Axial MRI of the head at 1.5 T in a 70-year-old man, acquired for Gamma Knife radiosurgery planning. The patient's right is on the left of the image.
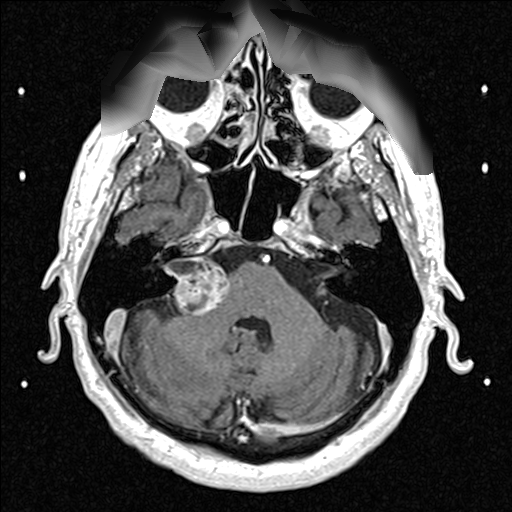
Contrast-enhanced T1-weighted 3D gradient-echo, slice 34 of 120 (counted upward, 1.5 mm apart).
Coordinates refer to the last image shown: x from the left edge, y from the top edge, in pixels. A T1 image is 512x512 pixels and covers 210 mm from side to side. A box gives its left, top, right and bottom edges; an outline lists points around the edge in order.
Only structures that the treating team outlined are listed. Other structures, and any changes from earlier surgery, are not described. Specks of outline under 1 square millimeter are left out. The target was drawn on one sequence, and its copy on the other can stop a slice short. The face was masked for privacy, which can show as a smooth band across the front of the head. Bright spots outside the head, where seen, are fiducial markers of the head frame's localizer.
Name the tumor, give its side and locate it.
On the patient's right side there is a vestibular schwannoma: outline (228, 294), (209, 313), (188, 313), (177, 306), (174, 287), (179, 279), (177, 274), (168, 269), (167, 264), (181, 258), (205, 256), (216, 262), (224, 272), (228, 284). On this slice it is 28 mm along its longest axis and 24 mm across. Enhancement is heterogeneous, with some poorly enhancing parts.
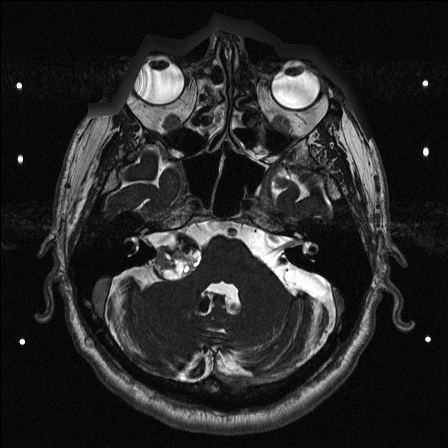
The matching high-resolution T2-weighted (CISS) slice (28 of 80).
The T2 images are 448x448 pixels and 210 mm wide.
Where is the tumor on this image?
The tumor on this image: outline (200, 263), (184, 279), (165, 280), (157, 273), (154, 258), (158, 250), (157, 247), (148, 240), (148, 236), (159, 231), (179, 230), (191, 236), (198, 244), (201, 255). On this slice it is 28 mm along its longest axis and 24 mm across.
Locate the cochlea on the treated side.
The right cochlea: box [140, 228, 150, 235].
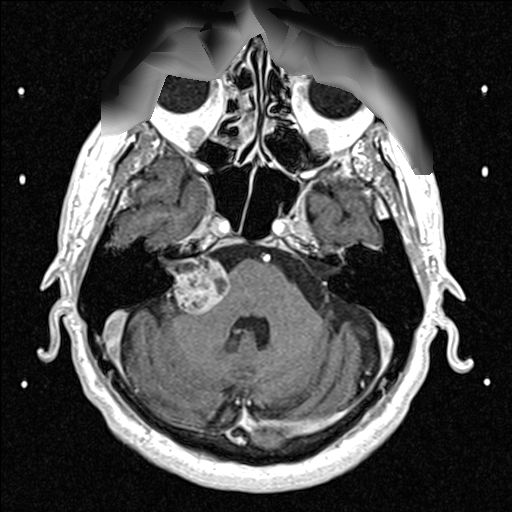
Contrast-enhanced T1-weighted 3D gradient-echo, one slice higher (35/120).
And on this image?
The tumor on this image: outline (167, 267), (183, 258), (205, 256), (222, 264), (226, 271), (230, 289), (221, 302), (205, 314), (189, 314), (180, 309), (174, 300), (173, 289), (176, 281), (168, 272). On this slice it is 27 mm along its longest axis and 25 mm across.
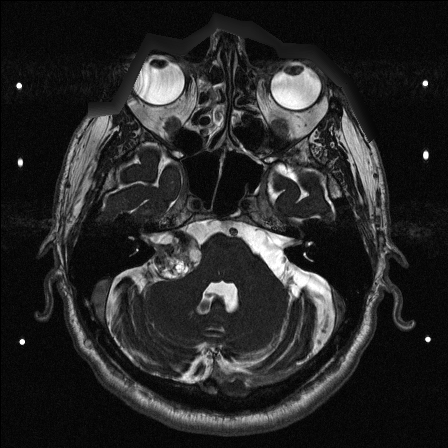
The matching high-resolution T2-weighted (CISS) slice (29 of 80).
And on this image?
The tumor on this image: outline (201, 261), (195, 270), (181, 280), (165, 279), (159, 276), (154, 269), (152, 259), (155, 250), (148, 243), (148, 239), (162, 231), (181, 230), (195, 237), (200, 246). On this slice it is 27 mm along its longest axis and 24 mm across.
Right vestibular schwannoma, 28 x 24 mm at its widest on T1, 28 mm craniocaudally; volume 7.7 cm³.
The shortest distance from the tumor to the cochlea, over all slices, is 1.3 mm.